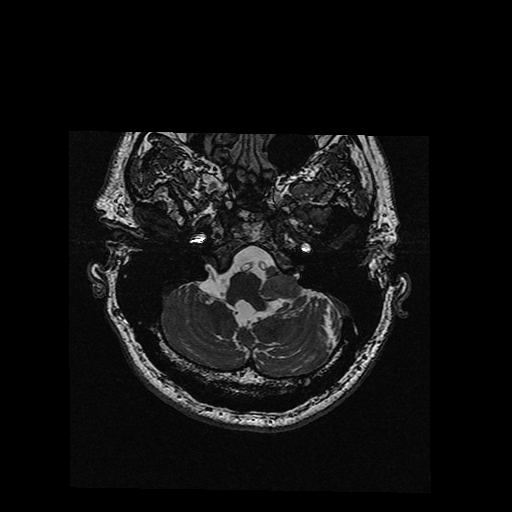
Axial 1.5 T MRI through the temporal bones and posterior fossa of a male patient; standard radiological display.
Slice 36 of 144, FIESTA (0.4 mm spacing, numbered from below).
Findings:
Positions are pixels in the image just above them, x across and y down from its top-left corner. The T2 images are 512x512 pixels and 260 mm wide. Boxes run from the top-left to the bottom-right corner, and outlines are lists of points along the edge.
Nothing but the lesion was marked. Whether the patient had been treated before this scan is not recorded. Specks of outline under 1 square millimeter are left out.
Vestibular schwannoma on the left, outline (x=266, y=270), (x=266, y=281), (x=263, y=283), (x=262, y=294), (x=264, y=296), (x=270, y=297), (x=273, y=300), (x=278, y=300), (x=280, y=298), (x=293, y=299), (x=300, y=295), (x=302, y=289), (x=298, y=284), (x=297, y=278), (x=281, y=274), (x=281, y=272), (x=274, y=266), (x=269, y=267). On this slice it is 21 mm along its longest axis and 17 mm across. It is darker than the cerebrospinal fluid.
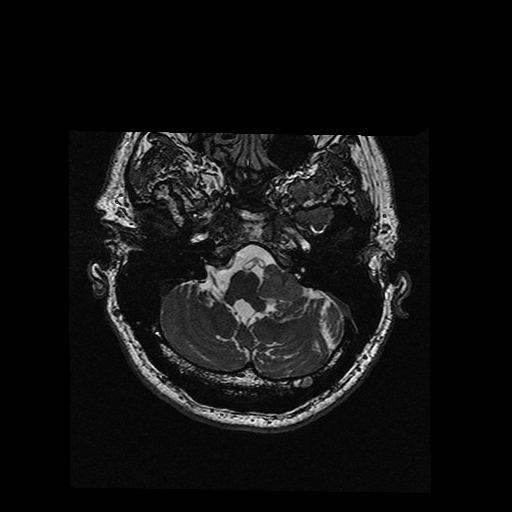
Slice 39 of 144.
Schwannoma, outline (x=269, y=264), (x=266, y=267), (x=264, y=280), (x=260, y=288), (x=260, y=294), (x=263, y=300), (x=268, y=303), (x=275, y=304), (x=280, y=302), (x=295, y=301), (x=302, y=294), (x=300, y=284), (x=298, y=284), (x=293, y=276), (x=284, y=273), (x=277, y=266), (x=274, y=266), (x=274, y=264). On this slice it is 23 mm along its longest axis and 19 mm across. Its signal is lower than that of CSF on this sequence.
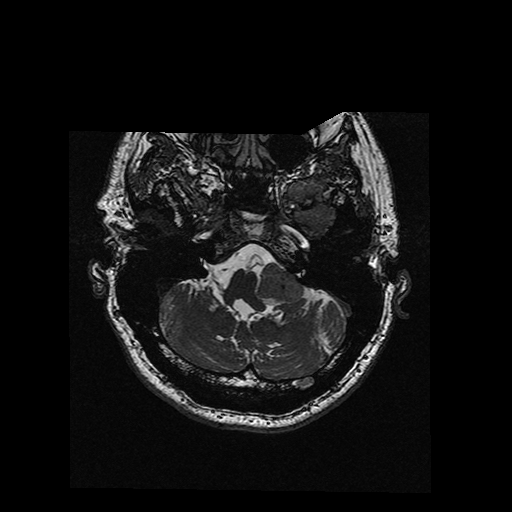
Slice 42 of 144.
Schwannoma, outline (x=266, y=265), (x=263, y=269), (x=261, y=282), (x=258, y=287), (x=258, y=297), (x=266, y=304), (x=283, y=305), (x=298, y=301), (x=304, y=292), (x=304, y=287), (x=297, y=282), (x=294, y=276), (x=288, y=275), (x=283, y=271), (x=278, y=264). On this slice it is 24 mm along its longest axis and 20 mm across.
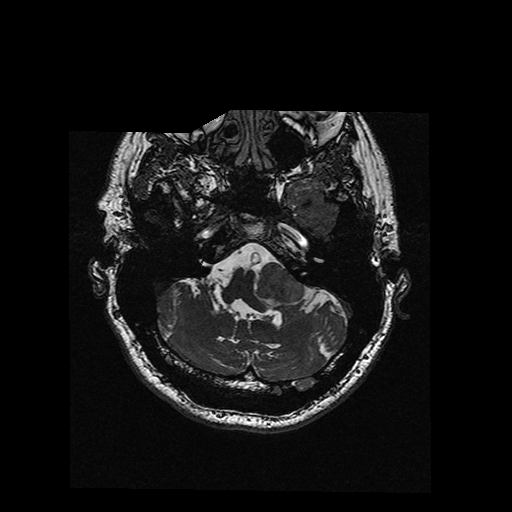
Slice 45 of 144.
Schwannoma, outline (x=262, y=267), (x=262, y=274), (x=257, y=280), (x=257, y=292), (x=263, y=300), (x=274, y=305), (x=276, y=303), (x=292, y=303), (x=303, y=298), (x=304, y=285), (x=301, y=285), (x=291, y=274), (x=284, y=270), (x=280, y=264), (x=268, y=262). On this slice it is 26 mm along its longest axis and 20 mm across. Compared with the bright fluid it appears gray.
Impression:
These levels pass through the lower part of the tumor, which is 32 mm tall in all.